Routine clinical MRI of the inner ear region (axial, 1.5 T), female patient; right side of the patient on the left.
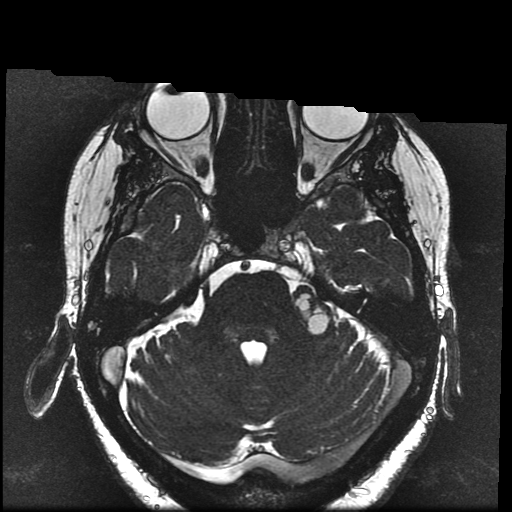
Slice 40 of 64, heavily T2-weighted 3D FIESTA (0.5 mm spacing, numbered from below).
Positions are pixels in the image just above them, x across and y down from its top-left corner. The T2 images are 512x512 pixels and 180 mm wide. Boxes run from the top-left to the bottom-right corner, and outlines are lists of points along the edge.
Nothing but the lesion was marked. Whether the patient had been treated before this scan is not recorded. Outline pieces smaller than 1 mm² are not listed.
There is a left-sided acoustic neuroma (vestibular schwannoma), outline (300 284), (292 293), (292 304), (297 316), (304 323), (309 333), (317 337), (324 336), (334 325), (332 311), (326 303), (319 300), (318 296), (312 291), (309 285). Longest in-plane diameter 20 mm, perpendicular width 12 mm.
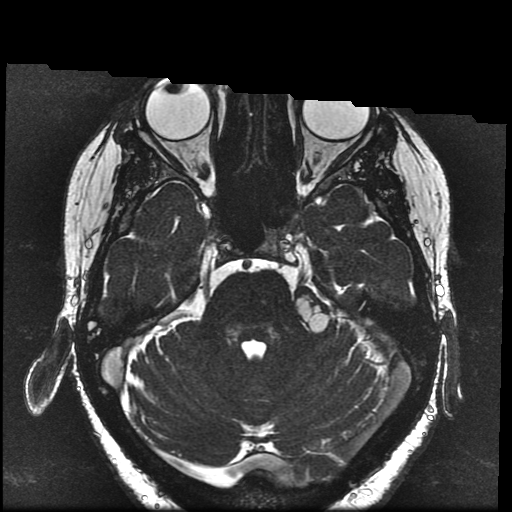
Slice 42 of 64, 1 mm higher.
Schwannoma, outline (296 285), (294 289), (294 306), (296 316), (304 323), (308 331), (315 334), (324 333), (331 325), (331 310), (318 299), (315 292), (313 292), (307 285). Longest in-plane diameter 20 mm, perpendicular width 12 mm.
These levels pass through the upper part of a left acoustic neuroma (vestibular schwannoma) that spans 23 mm from bottom to top.